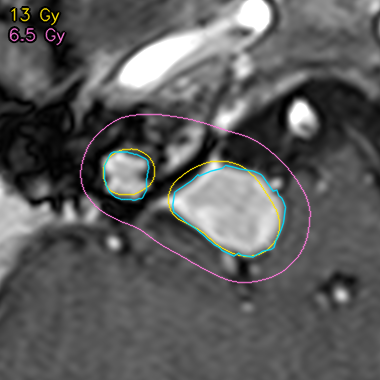
Gamma Knife treatment plan for a 43-year-old woman, shown on enlarged axial MRI (52 mm across). The patient's right is on the left of the image.
T1-weighted with contrast, lower part of the target.
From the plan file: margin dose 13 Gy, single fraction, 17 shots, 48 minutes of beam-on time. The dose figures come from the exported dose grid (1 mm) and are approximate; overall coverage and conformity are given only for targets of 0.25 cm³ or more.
The cyan line is the outline of the target, a right vestibular schwannoma. The yellow line is the prescription isodose, 13 Gy, and the pink line is half of it, 6.5 Gy. The prescription line covers about 92% of the target on this slice.
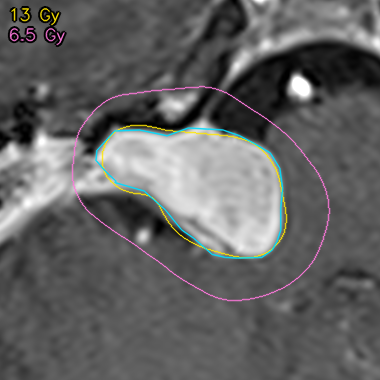
Level of the largest cross-section, T1-weighted with contrast.
The prescription line covers about 96% of the target on this slice.
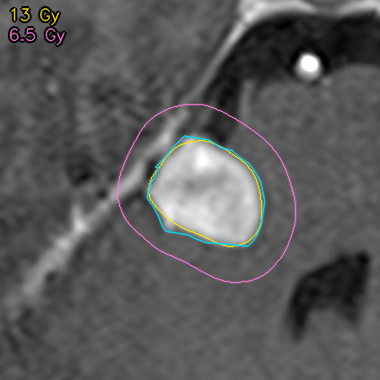
Upper level, T1-weighted with contrast.
The prescription line covers about 92% of the target on this slice.
Target 4.5 cm³; prescription isodose volume 4.6 cm³; coverage ~93%; selectivity ~0.91; Paddick conformity index ~0.85; gradient index ~2.8; maximum dose ~24 Gy (prescription at the 53% isodose).